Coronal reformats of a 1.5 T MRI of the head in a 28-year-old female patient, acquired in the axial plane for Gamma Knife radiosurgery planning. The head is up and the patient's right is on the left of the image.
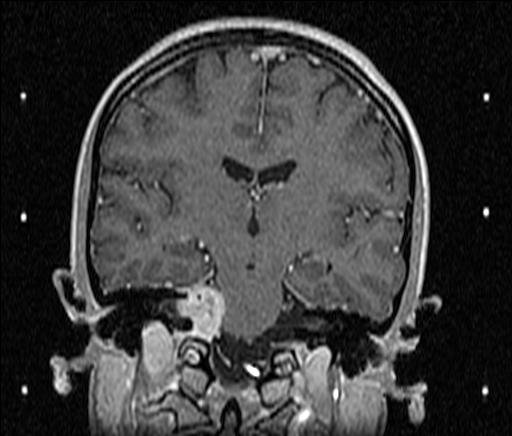
Post-gadolinium T1-weighted, coronal plane 1 of 3, front to back.
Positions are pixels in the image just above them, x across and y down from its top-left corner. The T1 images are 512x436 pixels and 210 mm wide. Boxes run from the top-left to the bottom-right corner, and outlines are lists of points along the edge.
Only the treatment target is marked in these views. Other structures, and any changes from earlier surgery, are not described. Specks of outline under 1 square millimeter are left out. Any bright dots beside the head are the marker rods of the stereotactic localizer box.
Vestibular schwannoma on the right, box x1=178, y1=285, x2=225, y2=339. Transverse 19 mm, craniocaudal 22 mm in this plane. The lesion enhances.
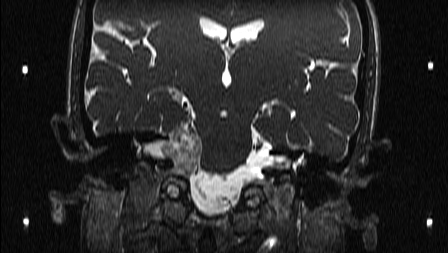
Thin-slice T2-weighted CISS, same coronal plane.
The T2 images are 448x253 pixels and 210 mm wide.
Tumor: box x1=160, y1=129, x2=201, y2=176. Transverse 19 mm, craniocaudal 22 mm in this plane. Compared with the bright fluid it appears gray.
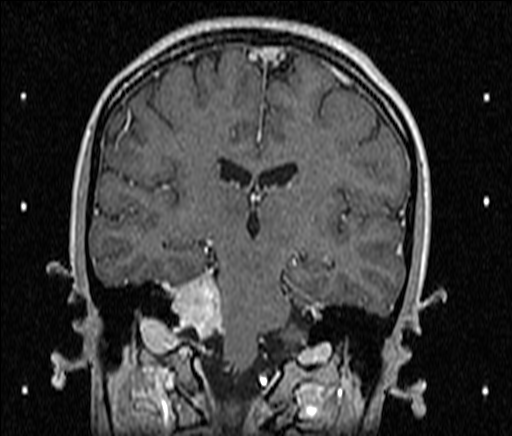
Post-gadolinium T1-weighted, coronal plane 2 of 3, front to back.
Tumor: box x1=173, y1=277, x2=226, y2=338. Transverse 22 mm, craniocaudal 25 mm in this plane. It is bright after contrast.
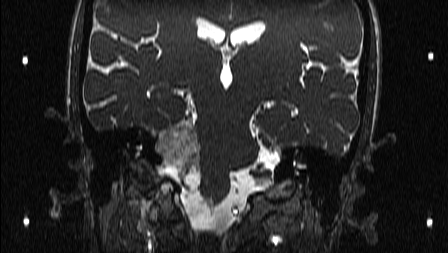
Thin-slice T2-weighted CISS, same coronal plane.
Tumor: box x1=156, y1=122, x2=202, y2=176. Transverse 22 mm, craniocaudal 25 mm in this plane.
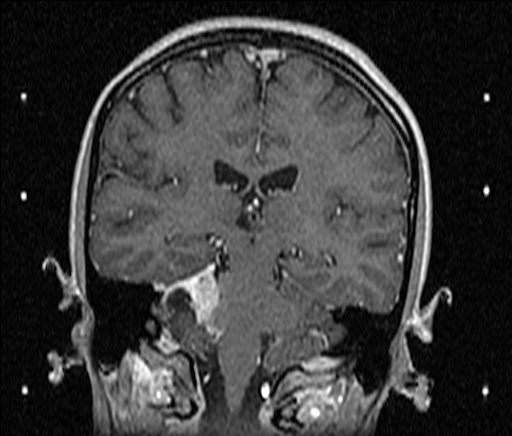
Post-gadolinium T1-weighted, coronal plane 3 of 3, front to back.
Tumor: 3 parts, box x1=186, y1=273, x2=219, y2=323; box x1=207, y1=324, x2=223, y2=335; box x1=170, y1=288, x2=180, y2=294.
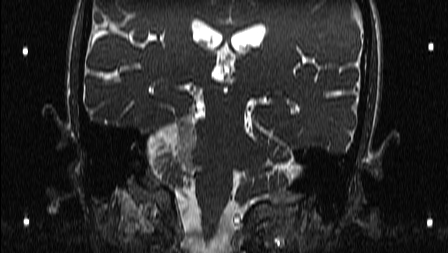
Thin-slice T2-weighted CISS, same coronal plane.
Tumor: 3 parts, box x1=167, y1=119, x2=196, y2=163; box x1=186, y1=163, x2=200, y2=172; box x1=153, y1=132, x2=162, y2=137.
Overall extent on T1: 24 mm transverse, 18 mm anteroposterior, 27 mm craniocaudal. Volume 4.0 cm³.